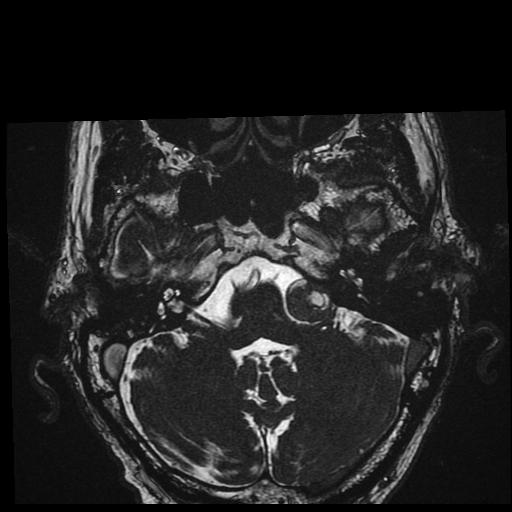
Axial MRI of the internal auditory canals at 1.5 T in a male patient, from routine clinical care. The patient's right is on the left of the image.
Heavily T2-weighted 3D FIESTA, slice 26 of 64 (counted upward, 0.5 mm apart).
FINDINGS:
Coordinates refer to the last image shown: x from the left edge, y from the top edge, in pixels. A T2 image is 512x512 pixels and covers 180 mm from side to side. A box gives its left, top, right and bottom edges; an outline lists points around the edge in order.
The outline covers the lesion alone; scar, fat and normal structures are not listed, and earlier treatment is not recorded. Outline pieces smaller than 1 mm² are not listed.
Left vestibular schwannoma: outline (292 281), (285 294), (285 305), (288 313), (300 321), (309 321), (310 323), (325 319), (331 310), (331 296), (341 287), (341 282), (321 283), (311 278), (297 278). It measures 22 x 17 mm on this slice (longest diameter and the width at right angles to it). It is darker than the cerebrospinal fluid.
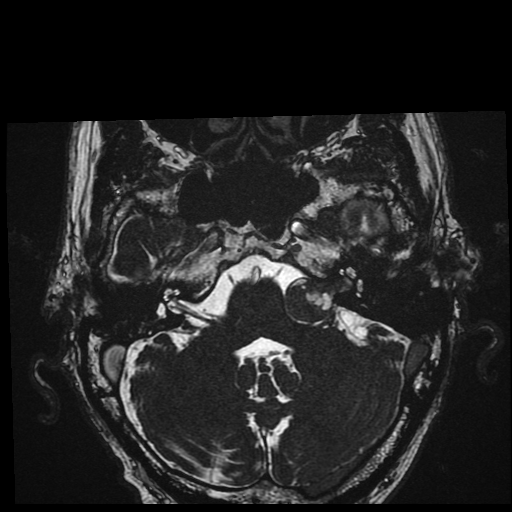
Slice 28 of 64.
Tumor: outline (290 282), (284 298), (285 309), (290 318), (304 323), (318 323), (329 318), (333 312), (336 297), (346 287), (344 280), (319 282), (308 278), (297 278). It measures 23 x 18 mm on this slice (longest diameter and the width at right angles to it). It is darker than the cerebrospinal fluid.
IMPRESSION:
These levels pass through the lower part of the tumor, which is 17 mm tall in all.